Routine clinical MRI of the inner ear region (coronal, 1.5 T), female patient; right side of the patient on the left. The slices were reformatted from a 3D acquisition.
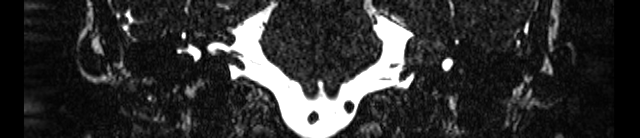
Thin-slice T2-weighted, slice 43 of 69 (counted from the front, 0.4 mm apart).
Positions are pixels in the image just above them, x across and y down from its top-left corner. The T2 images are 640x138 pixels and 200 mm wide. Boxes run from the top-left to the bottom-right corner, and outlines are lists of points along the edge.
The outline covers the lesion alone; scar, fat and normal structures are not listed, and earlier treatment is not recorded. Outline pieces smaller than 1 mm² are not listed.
There is a left-sided acoustic neuroma (vestibular schwannoma), box {"x1": 405, "y1": 38, "x2": 446, "y2": 66}. Longest in-plane diameter 13 mm, perpendicular width 10 mm. It is darker than the cerebrospinal fluid.
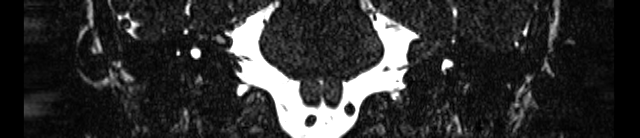
1.2 mm further back: slice 46/69.
Schwannoma, box {"x1": 407, "y1": 40, "x2": 441, "y2": 64}. Longest in-plane diameter 11 mm, perpendicular width 7.8 mm. It is darker than the cerebrospinal fluid.
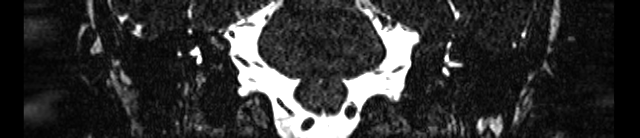
1.2 mm further back: slice 49/69.
Schwannoma, box {"x1": 416, "y1": 43, "x2": 440, "y2": 57}. Longest in-plane diameter 8.2 mm, perpendicular width 3.9 mm. This slice clips the back edge of the tumor.
These levels pass through the back part of a left acoustic neuroma (vestibular schwannoma) that spans 9.8 mm from front to back.